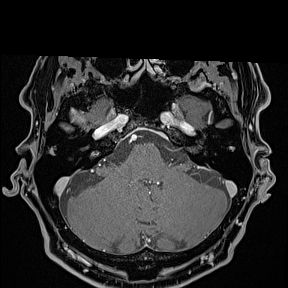
Routine MRI of the internal auditory meatuses and cerebellopontine angles, axial plane, 3 T, man. The patient's left is on the viewer's right. The plane is angled, so extents across slices are measured along the stack.
Slice 21 of 44, post-gadolinium T1-weighted (1 mm spacing, numbered from below).
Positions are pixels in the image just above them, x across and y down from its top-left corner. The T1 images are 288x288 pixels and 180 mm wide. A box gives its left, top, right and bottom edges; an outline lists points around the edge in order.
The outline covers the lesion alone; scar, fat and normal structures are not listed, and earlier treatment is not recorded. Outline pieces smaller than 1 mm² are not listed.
There is a right-sided vestibular schwannoma (acoustic neuroma), box left=90, top=152, right=99, bottom=157. It measures 5.8 x 3.8 mm on this slice (longest diameter and the width at right angles to it). This is the lowest slice with a tumor outline.
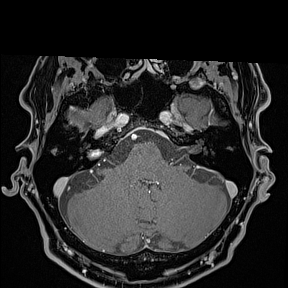
1 mm higher: slice 22/44.
The tumor on this image: box left=88, top=150, right=103, bottom=159. It measures 10 x 6.7 mm on this slice (longest diameter and the width at right angles to it). It enhances unevenly, with darker areas inside.
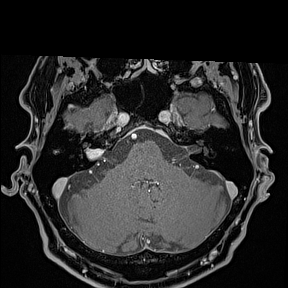
1 mm higher: slice 23/44.
The tumor on this image: box left=85, top=148, right=104, bottom=161. It measures 12 x 9.7 mm on this slice (longest diameter and the width at right angles to it). It enhances and is brighter than brain.
These levels pass through the lower part of the tumor, which is 9 mm tall in all.